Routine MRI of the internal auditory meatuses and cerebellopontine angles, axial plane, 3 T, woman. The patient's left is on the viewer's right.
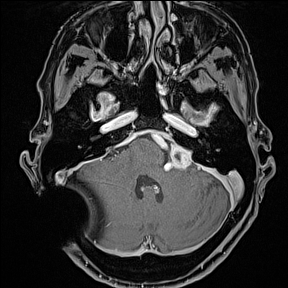
Slice 19 of 44, contrast-enhanced T1-weighted (1 mm spacing, numbered from below).
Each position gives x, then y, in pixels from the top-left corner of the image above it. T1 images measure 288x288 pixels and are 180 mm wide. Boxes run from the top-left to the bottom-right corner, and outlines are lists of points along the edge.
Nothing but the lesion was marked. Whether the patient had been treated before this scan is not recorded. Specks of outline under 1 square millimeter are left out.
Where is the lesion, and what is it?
There is a left-sided vestibular schwannoma (acoustic neuroma), box {"x1": 169, "y1": 143, "x2": 193, "y2": 170}. On this slice it is 18 mm along its longest axis and 16 mm across. It is bright after contrast.
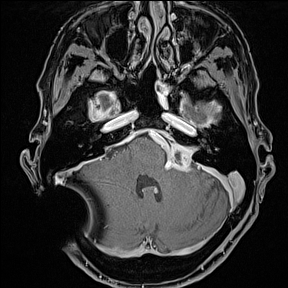
Slice 20 of 44.
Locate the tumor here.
The tumor on this image: box {"x1": 169, "y1": 142, "x2": 201, "y2": 172}. On this slice it is 23 mm along its longest axis and 23 mm across. The enhancement is patchy, and part of the lesion stays darker.
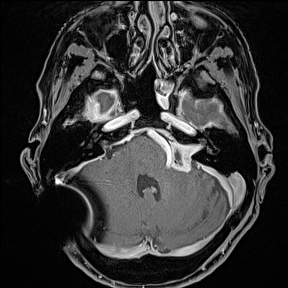
Slice 21 of 44.
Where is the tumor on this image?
The tumor on this image: box {"x1": 169, "y1": 140, "x2": 204, "y2": 173}. On this slice it is 25 mm along its longest axis and 24 mm across.
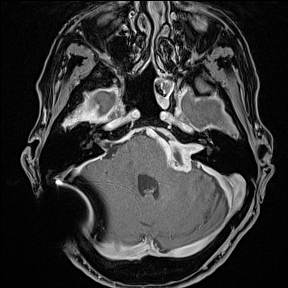
Slice 22 of 44.
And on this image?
The tumor on this image: box {"x1": 168, "y1": 140, "x2": 205, "y2": 172}. On this slice it is 24 mm along its longest axis and 24 mm across.
These levels pass through the middle part of the tumor, which is 24 mm tall in all.